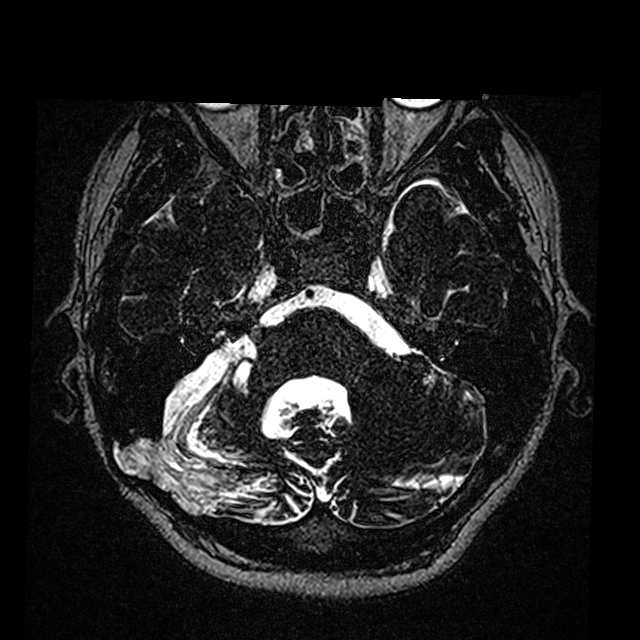
Axial 1.5 T MRI through the temporal bones and posterior fossa of a male patient; standard radiological display.
Slice 40 of 72, T2-weighted 3D SPACE (0.6 mm spacing, numbered from below).
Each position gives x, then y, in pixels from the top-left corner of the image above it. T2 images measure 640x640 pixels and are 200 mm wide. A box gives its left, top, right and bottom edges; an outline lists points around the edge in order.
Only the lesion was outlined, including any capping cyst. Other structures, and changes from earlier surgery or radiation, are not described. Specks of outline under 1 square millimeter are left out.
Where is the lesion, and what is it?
There is a right-sided acoustic neuroma (vestibular schwannoma), box (x1=226 y1=317 x2=277 y2=346). Longest in-plane diameter 16 mm, perpendicular width 10 mm. Its signal is lower than that of CSF on this sequence.
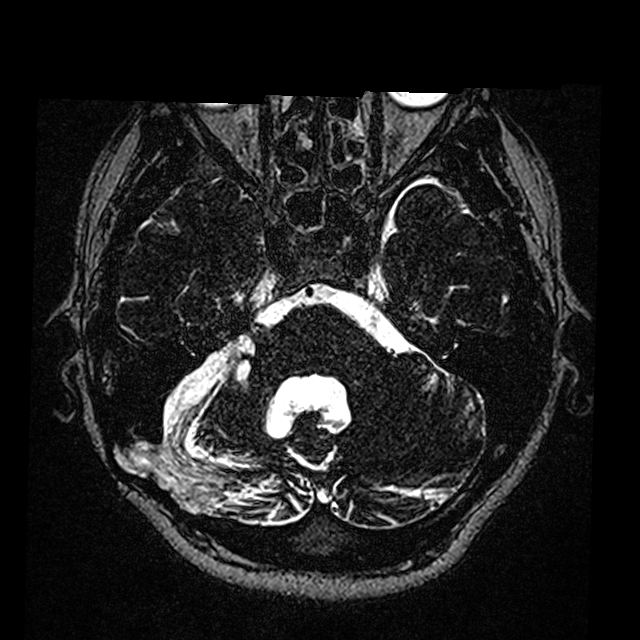
Slice 42 of 72.
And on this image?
Schwannoma, box (x1=251 y1=329 x2=270 y2=345). Longest in-plane diameter 6.2 mm, perpendicular width 5.3 mm.
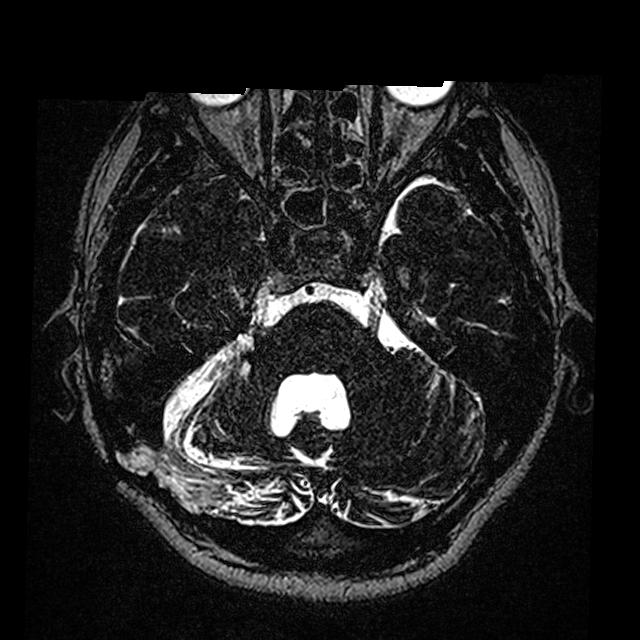
Slice 44 of 72.
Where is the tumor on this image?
Schwannoma, box (x1=253 y1=329 x2=266 y2=344). Longest in-plane diameter 5.3 mm, perpendicular width 3.5 mm.
These levels pass through the upper part of a right acoustic neuroma (vestibular schwannoma) that spans 13 mm from bottom to top.